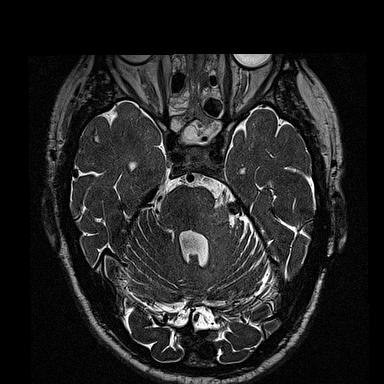
Routine clinical MRI of the inner ear region (axial, 3 T), male patient; right side of the patient on the left.
Slice 49 of 60, high-resolution T2-weighted (SPACE) (0.5 mm spacing, numbered from below).
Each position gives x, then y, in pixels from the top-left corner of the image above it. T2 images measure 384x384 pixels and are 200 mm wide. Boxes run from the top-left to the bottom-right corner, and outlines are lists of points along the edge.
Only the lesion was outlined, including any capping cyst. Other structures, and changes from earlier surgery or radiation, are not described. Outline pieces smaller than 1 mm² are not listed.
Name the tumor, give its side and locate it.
Left vestibular schwannoma: box x1=207, y1=203, x2=238, y2=227. Longest in-plane diameter 19 mm, perpendicular width 9.9 mm. It is darker than the cerebrospinal fluid.
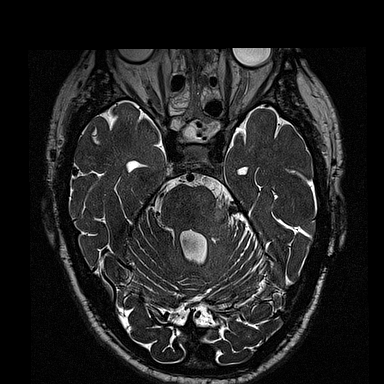
1 mm higher: slice 51/60.
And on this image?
Schwannoma, 2 parts, box x1=212, y1=210, x2=224, y2=222; box x1=229, y1=207, x2=236, y2=213. It is darker than the cerebrospinal fluid.
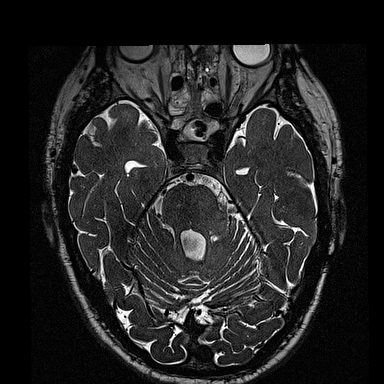
1 mm higher: slice 53/60.
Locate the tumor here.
Schwannoma, 2 parts, box x1=215, y1=210, x2=223, y2=221; box x1=229, y1=206, x2=237, y2=213. This slice clips the upper edge of the tumor.
These levels pass through the upper part of a left vestibular schwannoma that spans 21 mm from bottom to top.